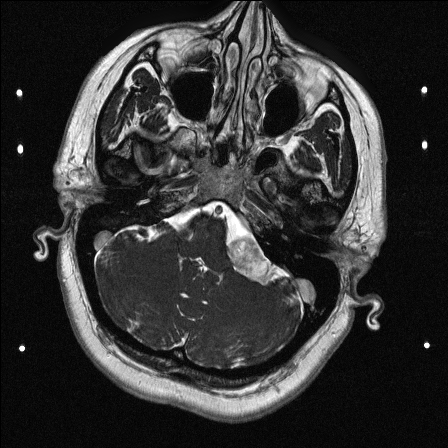
56-year-old woman. Axial 1.5 T MRI through the skull base and posterior fossa, done to plan Gamma Knife treatment; right side of the patient on the left.
High-resolution T2-weighted (CISS), slice 36 of 80 (counted upward, 1.5 mm apart).
FINDINGS:
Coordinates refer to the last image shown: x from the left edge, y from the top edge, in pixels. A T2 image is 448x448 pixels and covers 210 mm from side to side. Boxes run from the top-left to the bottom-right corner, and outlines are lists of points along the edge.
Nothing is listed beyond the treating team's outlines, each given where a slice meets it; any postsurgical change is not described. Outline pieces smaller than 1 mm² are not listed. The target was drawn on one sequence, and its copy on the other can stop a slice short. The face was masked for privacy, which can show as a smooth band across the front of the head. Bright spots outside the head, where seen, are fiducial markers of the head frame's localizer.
There is a left-sided vestibular schwannoma (acoustic neuroma), outline [265, 275], [255, 280], [249, 279], [239, 272], [234, 266], [228, 254], [229, 246], [231, 243], [242, 237], [254, 240], [268, 265]. On this slice it is 22 mm along its longest axis and 16 mm across.
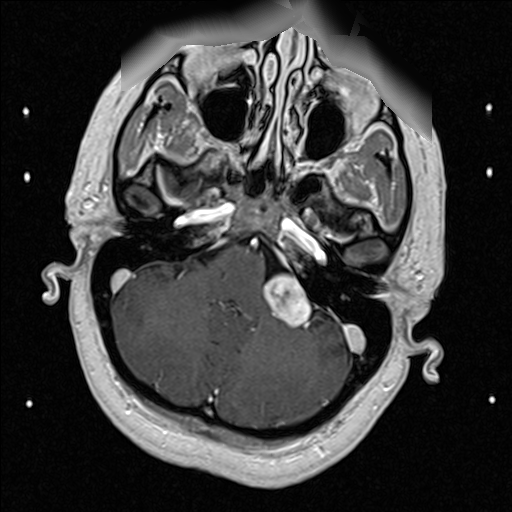
The matching contrast-enhanced T1-weighted 3D gradient-echo slice (33 of 120).
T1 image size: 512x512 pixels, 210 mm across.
Schwannoma, outline [296, 327], [289, 326], [278, 318], [264, 297], [264, 286], [277, 276], [295, 277], [303, 289], [311, 306], [308, 320]. On this slice it is 23 mm along its longest axis and 18 mm across. The lesion enhances.
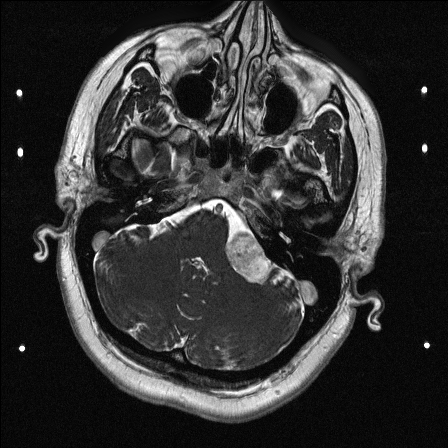
High-resolution T2-weighted (CISS), one slice higher (37/80).
Schwannoma, outline [267, 275], [256, 283], [247, 281], [235, 270], [227, 258], [226, 249], [227, 243], [239, 233], [251, 234], [255, 237], [269, 262]. On this slice it is 24 mm along its longest axis and 18 mm across.
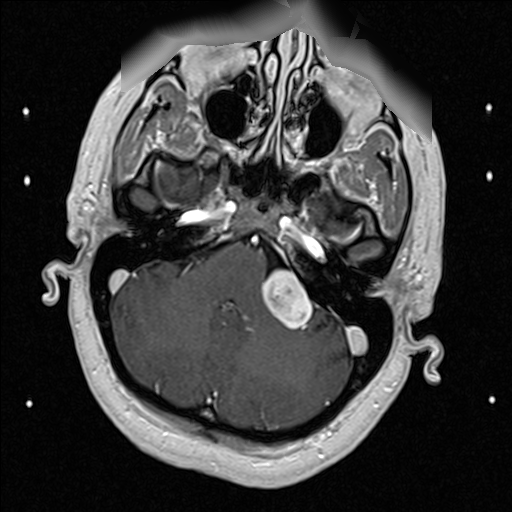
The matching contrast-enhanced T1-weighted 3D gradient-echo slice (34 of 120).
Schwannoma, outline [297, 329], [286, 326], [273, 315], [264, 301], [261, 289], [263, 283], [277, 270], [292, 271], [312, 303], [310, 318]. On this slice it is 26 mm along its longest axis and 18 mm across. It is bright after contrast.
Summary:
These levels pass through the lower part of the tumor, which is 24 mm tall in all.